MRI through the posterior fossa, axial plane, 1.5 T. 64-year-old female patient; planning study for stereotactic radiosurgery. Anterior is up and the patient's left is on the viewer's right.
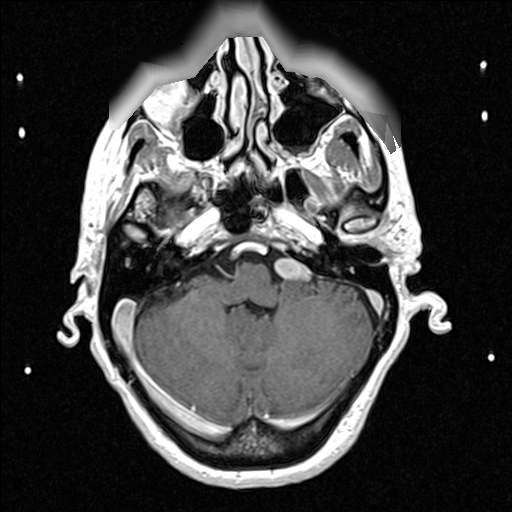
T1-weighted with contrast, slice 37 of 120 (counted upward, 1.5 mm apart).
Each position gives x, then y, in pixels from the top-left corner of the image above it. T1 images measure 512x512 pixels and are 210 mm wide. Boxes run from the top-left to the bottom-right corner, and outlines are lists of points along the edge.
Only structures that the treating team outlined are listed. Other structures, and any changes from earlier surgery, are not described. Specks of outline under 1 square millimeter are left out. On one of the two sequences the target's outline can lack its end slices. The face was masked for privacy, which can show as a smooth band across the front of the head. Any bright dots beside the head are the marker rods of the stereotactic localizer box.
There is a left-sided vestibular schwannoma, box {"x1": 274, "y1": 258, "x2": 312, "y2": 282}. On this slice it is 16 mm along its longest axis and 9 mm across. It enhances strongly and fairly evenly.
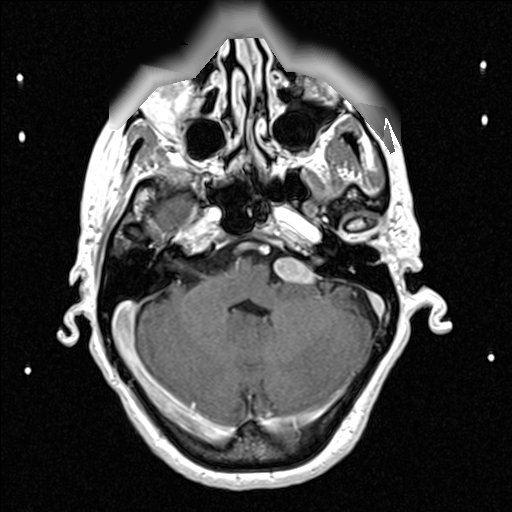
Slice 38 of 120, T1-weighted with contrast.
Tumor: 2 parts, box {"x1": 273, "y1": 257, "x2": 316, "y2": 285}; box {"x1": 316, "y1": 259, "x2": 322, "y2": 263}. Enhancement is strong and mostly uniform.
These levels pass through the lower part of the tumor, which is 21 mm tall in all.